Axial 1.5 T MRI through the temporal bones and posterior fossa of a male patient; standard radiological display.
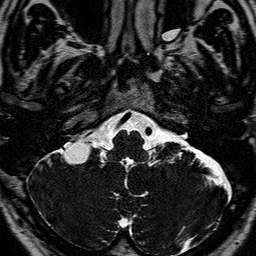
T2-weighted 3D DRIVE image, slice 8/40 from the bottom; slice spacing 0.7 mm.
FINDINGS:
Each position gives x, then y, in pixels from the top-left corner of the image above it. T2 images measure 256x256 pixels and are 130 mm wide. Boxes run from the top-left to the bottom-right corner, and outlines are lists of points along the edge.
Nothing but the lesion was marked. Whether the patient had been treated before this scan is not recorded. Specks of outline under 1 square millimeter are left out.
Vestibular schwannoma on the right, outline (85, 139), (77, 139), (73, 143), (68, 144), (63, 150), (63, 158), (68, 165), (71, 165), (71, 166), (81, 165), (88, 160), (88, 158), (91, 154), (91, 145), (88, 144). It measures 16 x 13 mm on this slice (longest diameter and the width at right angles to it).
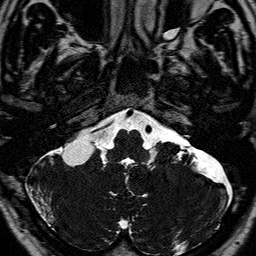
Slice 10 of 40.
Tumor: outline (89, 128), (82, 129), (76, 133), (73, 138), (65, 143), (61, 158), (68, 166), (73, 168), (79, 167), (90, 160), (90, 158), (93, 156), (95, 152), (95, 146), (93, 145), (93, 135), (91, 134). It measures 22 x 16 mm on this slice (longest diameter and the width at right angles to it).
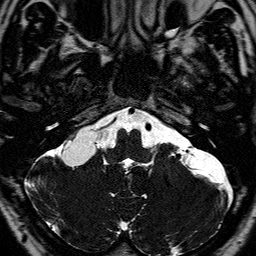
Slice 12 of 40.
Tumor: outline (93, 127), (84, 125), (65, 139), (65, 143), (63, 143), (60, 151), (60, 159), (63, 163), (69, 166), (82, 166), (86, 164), (92, 156), (94, 156), (94, 154), (96, 154), (97, 133). It measures 24 x 17 mm on this slice (longest diameter and the width at right angles to it).
IMPRESSION:
These levels pass through the lower part of the tumor, which is 24 mm tall in all.